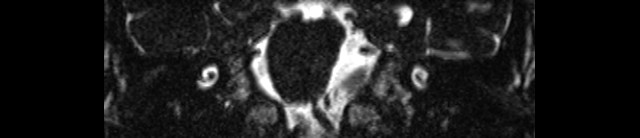
Routine MRI of the internal auditory meatuses and cerebellopontine angles, coronal plane, 1.5 T, man. The patient's left is on the viewer's right. These are multiplanar reformats.
High-resolution T2-weighted (SPACE), slice 17 of 100 (counted from the front, 0.4 mm apart).
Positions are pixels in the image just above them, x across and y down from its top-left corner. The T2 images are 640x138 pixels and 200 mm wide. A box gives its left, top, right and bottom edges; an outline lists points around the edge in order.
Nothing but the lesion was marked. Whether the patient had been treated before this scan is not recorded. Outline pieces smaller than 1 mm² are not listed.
On the patient's left side there is a vestibular schwannoma: outline [367, 68], [360, 66], [359, 68], [357, 68], [357, 70], [351, 71], [348, 77], [338, 82], [338, 85], [333, 93], [337, 94], [339, 96], [339, 99], [345, 99], [345, 97], [350, 93], [363, 89], [363, 83], [367, 81]. On this slice it is 13 mm along its longest axis and 6.7 mm across.
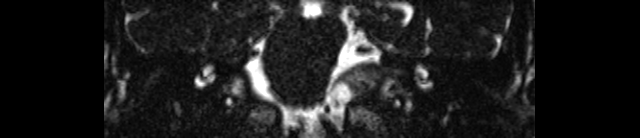
Slice 20 of 100, 1.2 mm further back.
Schwannoma, outline [389, 67], [381, 67], [376, 62], [353, 64], [345, 69], [340, 77], [334, 80], [328, 93], [336, 103], [346, 104], [348, 101], [355, 98], [357, 92], [368, 91], [375, 87], [375, 77], [377, 75], [389, 73]. On this slice it is 21 mm along its longest axis and 11 mm across.
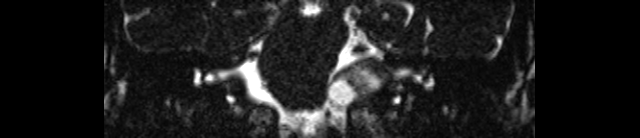
Slice 23 of 100, 1.2 mm further back.
Schwannoma, outline [400, 68], [384, 65], [377, 59], [377, 55], [358, 54], [358, 61], [346, 64], [329, 80], [324, 93], [330, 99], [332, 107], [347, 111], [348, 106], [362, 98], [364, 93], [379, 91], [383, 77], [395, 78], [394, 74], [399, 72]. On this slice it is 25 mm along its longest axis and 16 mm across.
These levels pass through the front part of the tumor, which measures 34 mm from front to back in all.